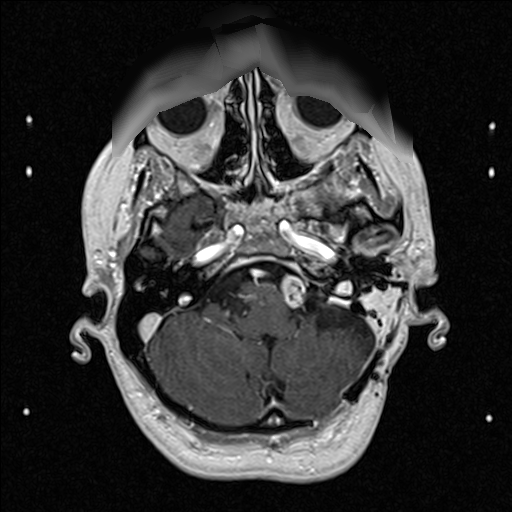
MRI through the posterior fossa, axial plane, 1.5 T. 54-year-old female patient; planning study for stereotactic radiosurgery. Anterior is up and the patient's left is on the viewer's right.
Slice 31 of 120, T1-weighted with contrast (1.5 mm spacing, numbered from below).
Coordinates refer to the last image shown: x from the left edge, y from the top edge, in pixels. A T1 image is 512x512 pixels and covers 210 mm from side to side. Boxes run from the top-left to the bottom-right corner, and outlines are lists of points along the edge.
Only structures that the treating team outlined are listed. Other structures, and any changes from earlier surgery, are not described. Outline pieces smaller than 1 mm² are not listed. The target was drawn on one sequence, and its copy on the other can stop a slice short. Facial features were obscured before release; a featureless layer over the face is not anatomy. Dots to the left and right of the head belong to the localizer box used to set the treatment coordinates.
On the patient's left side there is an acoustic neuroma (vestibular schwannoma): outline [291, 275], [298, 277], [304, 282], [308, 293], [305, 302], [301, 306], [294, 309], [290, 307], [285, 302], [280, 287], [285, 276]. On this slice it is 14 mm along its longest axis and 11 mm across. Enhancement is heterogeneous, with some poorly enhancing parts.
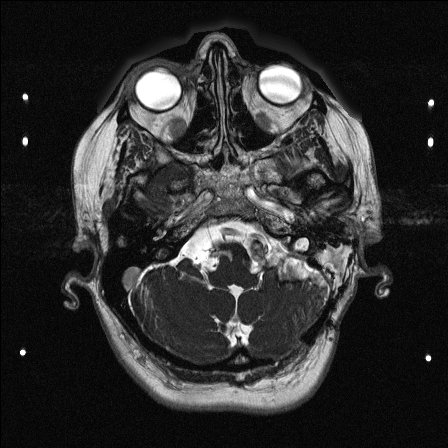
Heavily T2-weighted 3D CISS image at about the same level (slice 25 of 80).
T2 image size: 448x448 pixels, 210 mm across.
Tumor: outline [262, 261], [256, 262], [250, 257], [247, 246], [251, 237], [259, 237], [264, 241], [267, 253], [266, 257]. On this slice it is 12 mm along its longest axis and 9.2 mm across. It is darker than the cerebrospinal fluid.
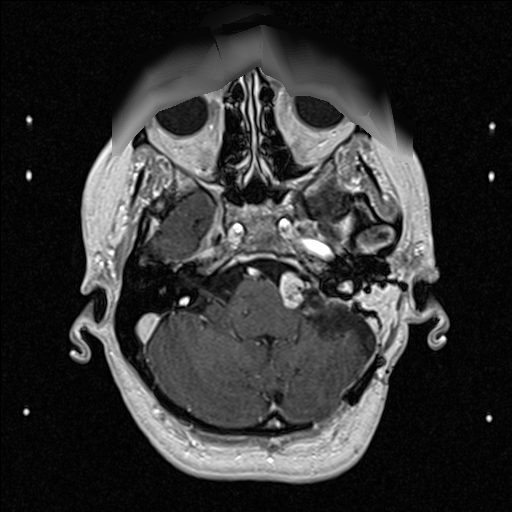
Slice 32 of 120, T1-weighted with contrast.
Tumor: 2 parts, outline [292, 272], [296, 275], [298, 279], [301, 280], [304, 283], [305, 293], [304, 301], [298, 307], [293, 309], [287, 309], [284, 306], [278, 290], [282, 274], [287, 271]; box left=302, top=308, right=314, bottom=315. It enhances unevenly, with darker areas inside.
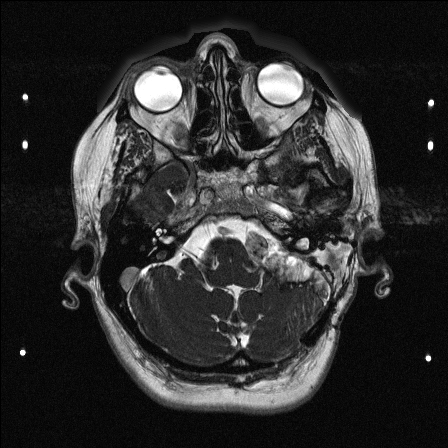
Heavily T2-weighted 3D CISS image at about the same level (slice 26 of 80).
Tumor: outline [257, 263], [253, 262], [250, 260], [244, 246], [248, 233], [252, 231], [259, 233], [267, 241], [268, 250], [266, 256], [262, 261]. On this slice it is 15 mm along its longest axis and 11 mm across.
These levels pass through the lower part of the tumor, which is 20 mm tall in all.